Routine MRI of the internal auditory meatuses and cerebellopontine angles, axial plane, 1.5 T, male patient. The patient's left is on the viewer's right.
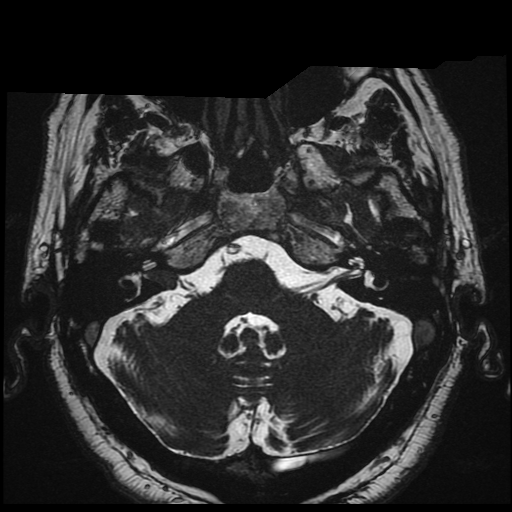
FIESTA image, slice 27/64 from the bottom; slice spacing 0.5 mm.
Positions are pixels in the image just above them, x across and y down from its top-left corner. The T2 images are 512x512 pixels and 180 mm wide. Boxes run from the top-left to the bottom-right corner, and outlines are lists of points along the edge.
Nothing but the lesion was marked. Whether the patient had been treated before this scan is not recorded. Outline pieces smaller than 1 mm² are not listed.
Vestibular schwannoma on the right, outline [148, 273], [148, 280], [149, 281], [157, 282], [165, 290], [173, 290], [177, 286], [178, 277], [172, 271], [153, 270], [150, 273]. On this slice it is 11 mm along its longest axis and 7 mm across. Its signal is lower than that of CSF on this sequence.
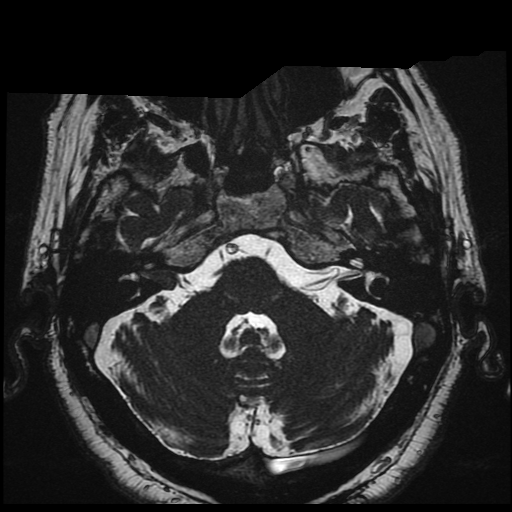
Slice 29 of 64, 1 mm higher.
The tumor on this image: outline [148, 270], [148, 276], [150, 278], [153, 278], [163, 290], [171, 291], [171, 290], [175, 289], [175, 287], [178, 283], [178, 275], [175, 272], [169, 272], [169, 271], [158, 272], [157, 270]. On this slice it is 12 mm along its longest axis and 7.5 mm across.
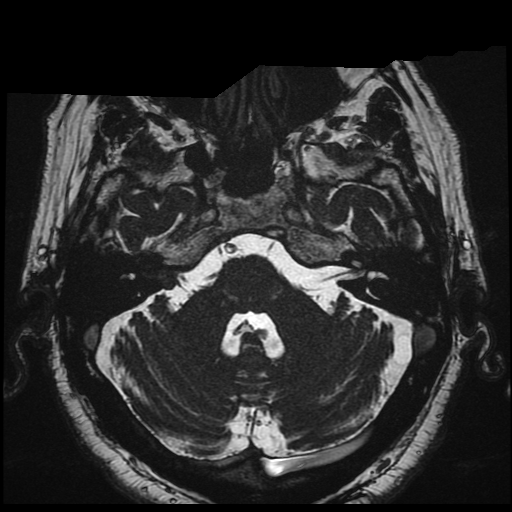
Slice 31 of 64, 1 mm higher.
The tumor on this image: outline [143, 270], [143, 277], [160, 284], [165, 289], [173, 289], [177, 283], [177, 275], [176, 275], [175, 271], [172, 271], [169, 269]. On this slice it is 13 mm along its longest axis and 7.1 mm across.
These levels pass through the middle part of a right vestibular schwannoma that spans 9 mm from bottom to top.